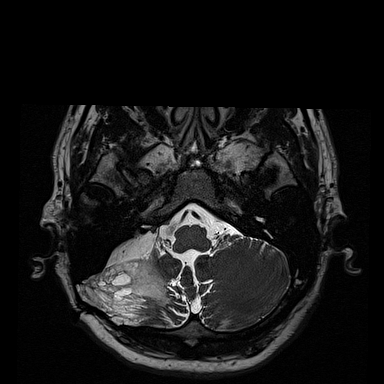
Routine clinical MRI of the inner ear region (axial, 3 T), male patient; right side of the patient on the left.
Heavily T2-weighted, slice 16 of 60 (counted upward, 0.5 mm apart).
FINDINGS:
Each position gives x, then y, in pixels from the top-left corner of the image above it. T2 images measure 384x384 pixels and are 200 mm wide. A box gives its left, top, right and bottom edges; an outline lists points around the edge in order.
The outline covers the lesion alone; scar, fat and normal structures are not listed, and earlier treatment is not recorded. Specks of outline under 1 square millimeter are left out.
On the patient's right side there is a vestibular schwannoma (acoustic neuroma): box {"x1": 160, "y1": 220, "x2": 170, "y2": 226}. On this slice it is 5.7 mm along its longest axis and 2.7 mm across.
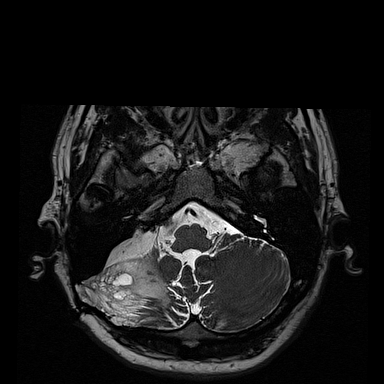
Slice 18 of 60.
Tumor: box {"x1": 160, "y1": 217, "x2": 172, "y2": 226}. On this slice it is 7.7 mm along its longest axis and 4.1 mm across.
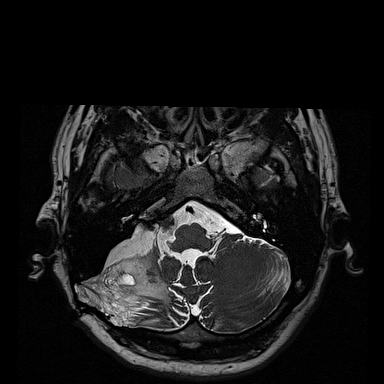
Slice 20 of 60.
Tumor: box {"x1": 158, "y1": 215, "x2": 174, "y2": 232}. On this slice it is 9.9 mm along its longest axis and 7.8 mm across. It is darker than the cerebrospinal fluid.
Impression:
These levels pass through the lower part of the tumor, which is 14 mm tall in all.